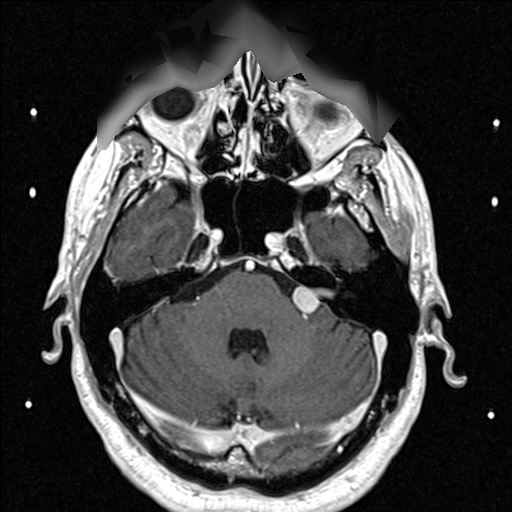
MRI through the posterior fossa, axial plane, 1.5 T. 67-year-old male patient; planning study for stereotactic radiosurgery. Anterior is up and the patient's left is on the viewer's right.
Contrast-enhanced T1-weighted, slice 37 of 120 (counted upward, 1.5 mm apart).
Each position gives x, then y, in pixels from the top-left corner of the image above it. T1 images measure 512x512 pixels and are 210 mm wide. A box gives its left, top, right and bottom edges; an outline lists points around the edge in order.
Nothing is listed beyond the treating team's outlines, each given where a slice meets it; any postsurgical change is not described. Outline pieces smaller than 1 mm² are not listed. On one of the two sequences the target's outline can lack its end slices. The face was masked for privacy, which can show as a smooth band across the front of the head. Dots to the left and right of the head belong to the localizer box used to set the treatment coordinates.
There is a left-sided acoustic neuroma (vestibular schwannoma), outline [292, 298], [295, 289], [301, 285], [314, 290], [319, 289], [326, 290], [333, 294], [331, 297], [319, 295], [320, 304], [316, 310], [310, 314], [306, 314], [302, 312], [295, 304]. On this slice it is 17 mm along its longest axis and 12 mm across. Enhancement is strong and mostly uniform.
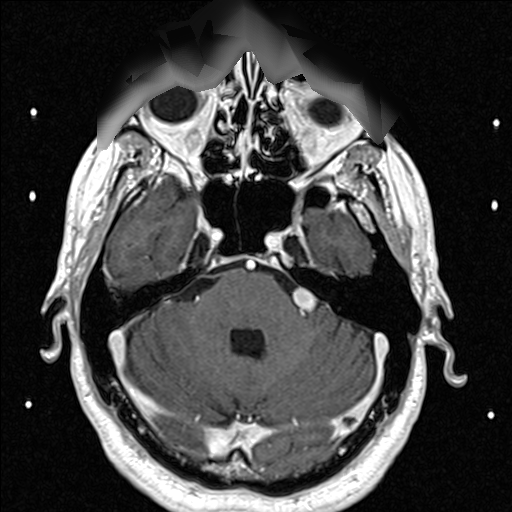
Next slice up, contrast-enhanced T1-weighted (38 of 120).
The tumor on this image: outline [299, 287], [303, 288], [313, 297], [316, 302], [313, 309], [310, 312], [300, 308], [294, 301], [293, 298], [293, 292]. On this slice it is 11 mm along its longest axis and 8.3 mm across.
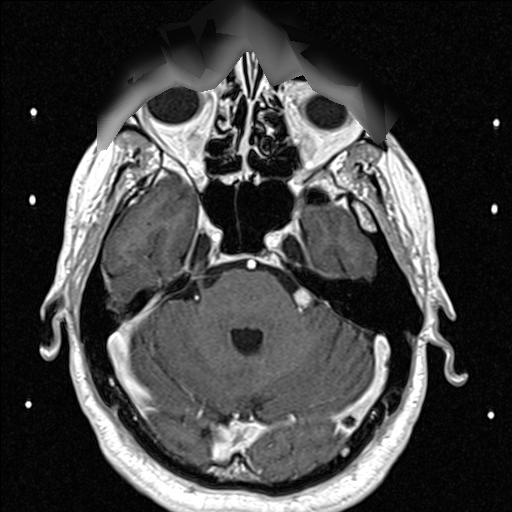
Next slice up, contrast-enhanced T1-weighted (39 of 120).
The tumor on this image: outline [312, 298], [309, 303], [304, 306], [300, 306], [296, 302], [294, 296], [294, 294], [302, 288], [309, 292]. On this slice it is 7.7 mm along its longest axis and 7.2 mm across. Enhancement is strong and mostly uniform.
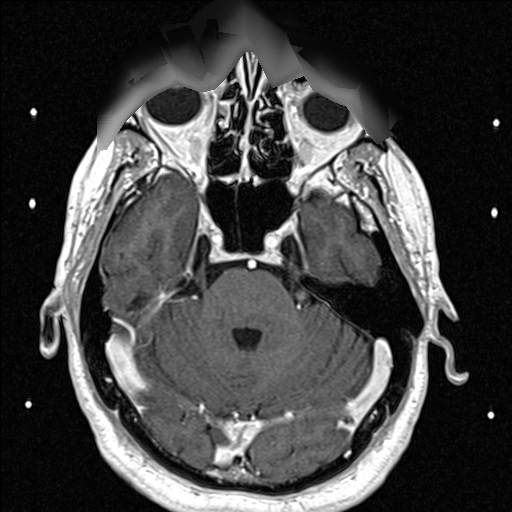
Next slice up, contrast-enhanced T1-weighted (40 of 120).
The tumor on this image: box left=298, top=293, right=304, bottom=299. On this slice it is 2.8 mm along its longest axis and 2 mm across. The lesion enhances. This is the highest slice with a tumor outline.
These levels pass through the upper part of the tumor, which is 12 mm tall in all.